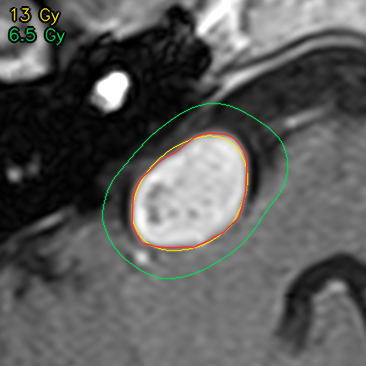
Gamma Knife treatment plan for a 53-year-old female patient, shown on enlarged axial MRI (50 mm across). The patient's right is on the left of the image.
Lower level, contrast-enhanced T1-weighted 3D gradient-echo.
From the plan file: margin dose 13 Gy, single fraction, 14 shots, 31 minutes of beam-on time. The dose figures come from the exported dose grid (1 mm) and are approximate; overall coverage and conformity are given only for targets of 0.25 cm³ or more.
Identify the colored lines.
A right vestibular schwannoma is outlined in red. The prescription dose of 13 Gy is drawn in yellow and the 6.5 Gy isodose in green. The prescription line covers about 97% of the target on this slice.
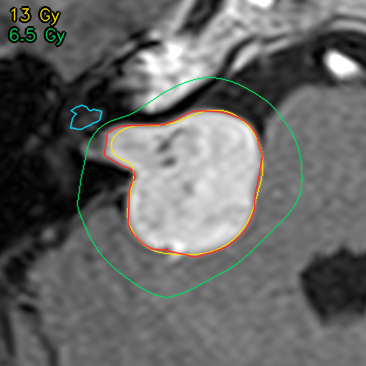
Contrast-enhanced T1-weighted 3D gradient-echo, largest cross-section of the target.
Cyan: the right cochlea. The prescription line covers about 97% of the target on this slice. On this slice the 6.5 Gy line does not reach the cochlea.
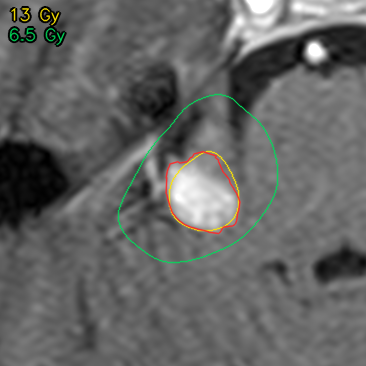
Contrast-enhanced T1-weighted 3D gradient-echo, upper part of the target.
The prescription line covers about 90% of the target on this slice.
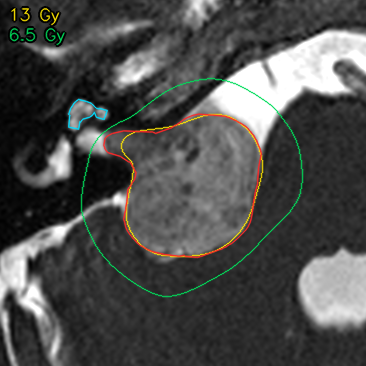
Cochlear level, CISS.
The prescription line covers about 96% of the target on this slice. On this slice the 6.5 Gy line does not reach the cochlea.
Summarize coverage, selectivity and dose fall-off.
Target 3.4 cm³; prescription isodose volume 3.4 cm³; coverage ~96%; selectivity ~0.96; Paddick conformity index ~0.92; gradient index ~2.6; maximum dose ~25 Gy (prescription at the 51% isodose).
Over all its slices, the cochlea receives a mean dose of about 2.9 Gy and a maximum of about 4.8 Gy.